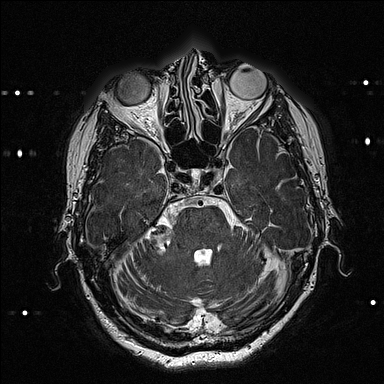
77-year-old woman. Axial 1.5 T MRI through the skull base and posterior fossa, done to plan Gamma Knife treatment; right side of the patient on the left.
Thin-slice T2-weighted TSE, slice 33 of 40 (counted upward, 1.5 mm apart).
Findings:
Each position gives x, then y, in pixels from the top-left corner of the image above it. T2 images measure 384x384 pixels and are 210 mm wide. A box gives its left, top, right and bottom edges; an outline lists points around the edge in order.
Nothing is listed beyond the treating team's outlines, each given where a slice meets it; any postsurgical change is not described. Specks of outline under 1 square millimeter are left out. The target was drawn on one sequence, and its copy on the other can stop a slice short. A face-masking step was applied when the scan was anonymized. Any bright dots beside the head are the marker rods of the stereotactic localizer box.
Right acoustic neuroma (vestibular schwannoma): box {"left": 150, "top": 225, "right": 173, "bottom": 251}. Longest in-plane diameter 15 mm, perpendicular width 12 mm.
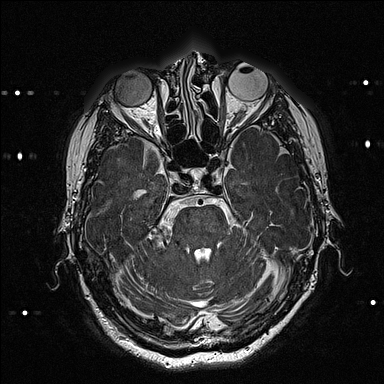
Next slice up, thin-slice T2-weighted TSE (34 of 40).
Schwannoma, box {"left": 151, "top": 227, "right": 170, "bottom": 247}. Longest in-plane diameter 11 mm, perpendicular width 10 mm.
IMPRESSION:
These levels pass through the upper part of the tumor, which is 18 mm tall in all.